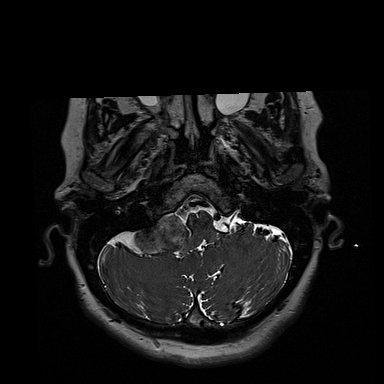
Axial 3 T MRI through the temporal bones and posterior fossa of a woman; standard radiological display.
High-resolution T2-weighted (SPACE) image, slice 24/88 from the bottom; slice spacing 0.5 mm.
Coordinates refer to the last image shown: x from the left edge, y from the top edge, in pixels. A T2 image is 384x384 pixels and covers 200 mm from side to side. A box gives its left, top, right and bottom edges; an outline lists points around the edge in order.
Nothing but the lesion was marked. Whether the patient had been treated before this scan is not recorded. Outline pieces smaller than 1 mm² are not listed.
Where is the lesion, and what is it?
There is a right-sided vestibular schwannoma, outline (x=181, y=219), (x=174, y=214), (x=165, y=215), (x=148, y=230), (x=139, y=231), (x=134, y=238), (x=137, y=248), (x=143, y=252), (x=159, y=252), (x=164, y=249), (x=180, y=248), (x=188, y=238), (x=187, y=229). It measures 28 x 19 mm on this slice (longest diameter and the width at right angles to it). Compared with the bright fluid it appears gray.
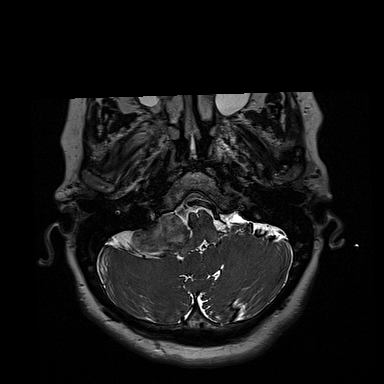
Slice 26 of 88.
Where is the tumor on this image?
The tumor on this image: outline (x=189, y=229), (x=180, y=217), (x=165, y=215), (x=148, y=226), (x=136, y=230), (x=133, y=233), (x=132, y=241), (x=136, y=248), (x=143, y=252), (x=178, y=249), (x=184, y=247), (x=188, y=243), (x=190, y=237). It measures 30 x 18 mm on this slice (longest diameter and the width at right angles to it).
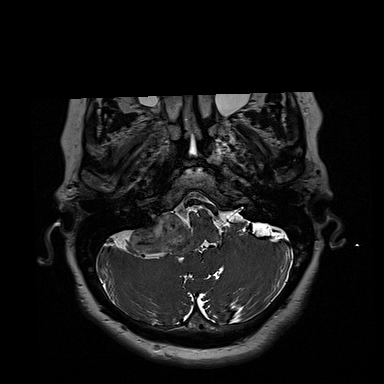
Slice 28 of 88.
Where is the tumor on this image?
The tumor on this image: outline (x=190, y=227), (x=176, y=214), (x=159, y=214), (x=152, y=218), (x=153, y=222), (x=138, y=227), (x=132, y=233), (x=131, y=245), (x=140, y=254), (x=176, y=252), (x=189, y=243), (x=191, y=238). It measures 32 x 21 mm on this slice (longest diameter and the width at right angles to it). Compared with the bright fluid it appears gray.
These levels pass through the lower part of the tumor, which is 34 mm tall in all.